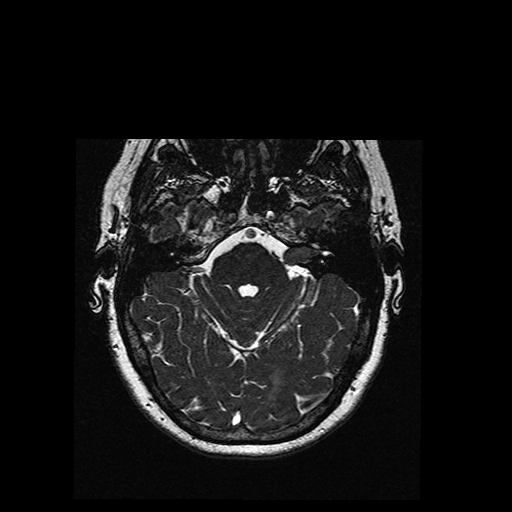
Routine MRI of the internal auditory meatuses and cerebellopontine angles, axial plane, 1.5 T, female patient. The patient's left is on the viewer's right.
FIESTA image, slice 78/144 from the bottom; slice spacing 0.4 mm.
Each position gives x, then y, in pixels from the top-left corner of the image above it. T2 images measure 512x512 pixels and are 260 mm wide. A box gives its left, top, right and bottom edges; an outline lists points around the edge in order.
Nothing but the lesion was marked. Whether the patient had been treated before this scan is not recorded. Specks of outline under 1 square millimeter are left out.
Left acoustic neuroma (vestibular schwannoma): box left=284, top=247, right=319, bottom=265. It measures 19 x 10 mm on this slice (longest diameter and the width at right angles to it). Compared with the bright fluid it appears gray.
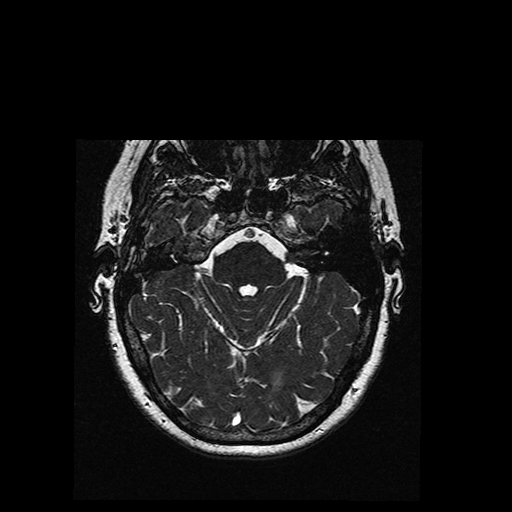
Slice 81 of 144.
Tumor: box left=286, top=250, right=311, bottom=264. It measures 14 x 6.6 mm on this slice (longest diameter and the width at right angles to it). Compared with the bright fluid it appears gray.
These levels pass through the upper part of the tumor, which is 9.6 mm tall in all.